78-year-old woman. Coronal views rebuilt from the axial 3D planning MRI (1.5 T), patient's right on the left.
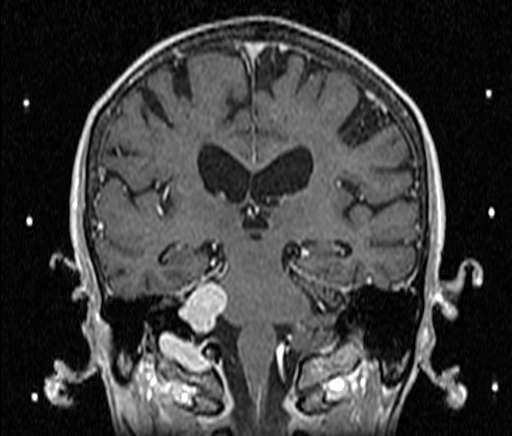
Post-gadolinium T1-weighted, coronal plane 1 of 3, front to back.
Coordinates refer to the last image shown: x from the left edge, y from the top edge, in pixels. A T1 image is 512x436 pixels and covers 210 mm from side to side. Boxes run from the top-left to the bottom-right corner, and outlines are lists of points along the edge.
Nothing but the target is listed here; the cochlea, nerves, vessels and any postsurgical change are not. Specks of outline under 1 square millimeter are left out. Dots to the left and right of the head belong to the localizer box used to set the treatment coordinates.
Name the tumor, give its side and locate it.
There is a right-sided vestibular schwannoma, box (x1=179 y1=283 x2=227 y2=334). It measures 20 mm from side to side and 21 mm from top to bottom in this plane. The lesion enhances fairly homogeneously.
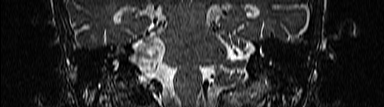
Thin-slice T2-weighted TSE, same coronal plane.
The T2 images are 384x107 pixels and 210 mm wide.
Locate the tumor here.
Schwannoma, box (x1=129 y1=36 x2=165 y2=75). It measures 20 mm from side to side and 21 mm from top to bottom in this plane.
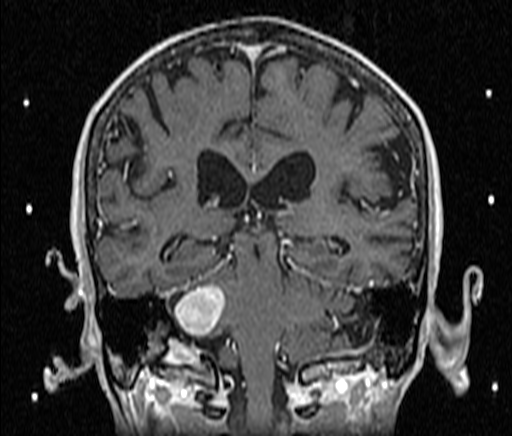
Post-gadolinium T1-weighted, coronal plane 2 of 3, front to back.
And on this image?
Schwannoma, box (x1=175 y1=285 x2=225 y2=338). It measures 21 mm from side to side and 22 mm from top to bottom in this plane.
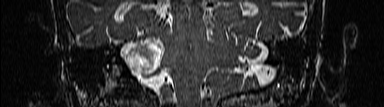
Thin-slice T2-weighted TSE, same coronal plane.
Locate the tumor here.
Schwannoma, box (x1=126 y1=38 x2=164 y2=78). It measures 21 mm from side to side and 22 mm from top to bottom in this plane.
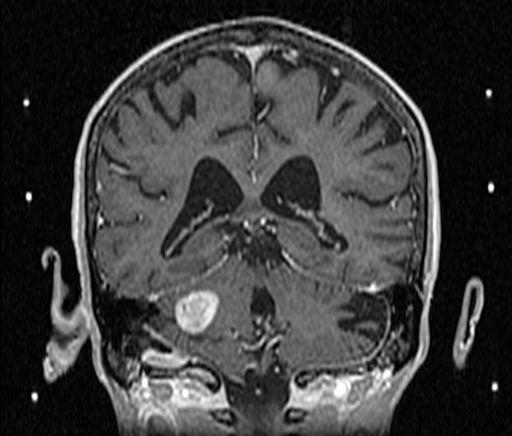
Post-gadolinium T1-weighted, coronal plane 3 of 3, front to back.
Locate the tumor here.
Schwannoma, box (x1=175 y1=291 x2=219 y2=334). It measures 18 mm from side to side and 18 mm from top to bottom in this plane. The lesion enhances.
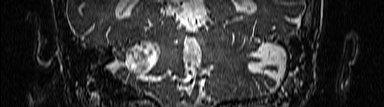
Thin-slice T2-weighted TSE, same coronal plane.
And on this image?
Schwannoma, box (x1=126 y1=43 x2=159 y2=75). It measures 18 mm from side to side and 18 mm from top to bottom in this plane.
From the outlines on all axial T1 slices, the tumor spans 24 mm from side to side, 20 mm from front to back and 24 mm from bottom to top; its volume is 4.4 cm³.